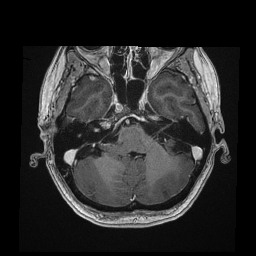
Routine clinical MRI of the inner ear region (axial, 1.5 T), woman; right side of the patient on the left.
Contrast-enhanced T1-weighted image, slice 32/112 from the bottom; slice spacing 1.5 mm.
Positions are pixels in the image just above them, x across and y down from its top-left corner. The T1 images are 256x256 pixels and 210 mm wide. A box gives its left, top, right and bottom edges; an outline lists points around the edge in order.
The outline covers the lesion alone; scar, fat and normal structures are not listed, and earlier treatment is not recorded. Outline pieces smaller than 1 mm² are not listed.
On the patient's right side there is a vestibular schwannoma (acoustic neuroma): box left=94, top=128, right=100, bottom=132. On this slice it is 5.4 mm along its longest axis and 4.6 mm across. This is the lowest slice with a tumor outline.
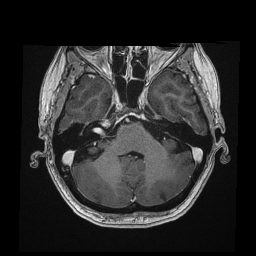
Slice 33 of 112.
Tumor: outline [92, 129], [92, 131], [94, 133], [96, 133], [98, 135], [101, 135], [101, 136], [105, 136], [104, 130], [101, 129], [100, 127], [95, 127]. On this slice it is 12 mm along its longest axis and 6.5 mm across. Enhancement is heterogeneous, with some poorly enhancing parts.
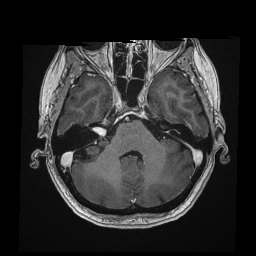
Slice 34 of 112.
Tumor: outline [90, 128], [91, 131], [96, 132], [96, 134], [100, 135], [101, 137], [105, 137], [105, 135], [107, 133], [107, 130], [102, 127], [92, 127], [92, 128]. On this slice it is 14 mm along its longest axis and 8 mm across. It enhances and is brighter than brain.
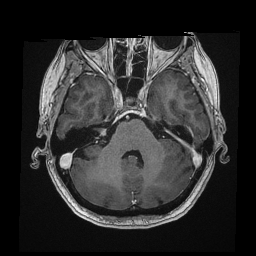
Slice 35 of 112.
Tumor: outline [94, 128], [94, 130], [97, 130], [99, 132], [99, 136], [106, 136], [107, 135], [107, 129], [106, 128]. On this slice it is 12 mm along its longest axis and 8.4 mm across. The tumor's outline ends on this slice.
Largest axial size 14 x 8 mm, craniocaudal extent 6 mm, volume 0.28 cm³ (from the T1 outlines on all slices).